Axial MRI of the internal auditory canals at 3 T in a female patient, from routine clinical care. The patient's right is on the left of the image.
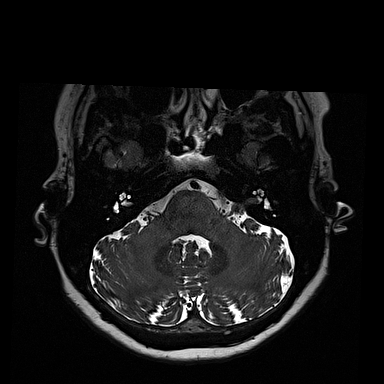
Heavily T2-weighted, slice 25 of 60 (counted upward, 0.5 mm apart).
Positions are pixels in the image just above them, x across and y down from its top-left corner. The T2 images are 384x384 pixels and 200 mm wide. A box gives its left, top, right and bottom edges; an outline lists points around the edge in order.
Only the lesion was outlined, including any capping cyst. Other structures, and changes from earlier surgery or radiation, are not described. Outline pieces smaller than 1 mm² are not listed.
Vestibular schwannoma on the left, outline (257, 198), (248, 198), (246, 201), (244, 201), (242, 203), (234, 203), (231, 206), (231, 210), (233, 212), (235, 212), (236, 214), (243, 214), (245, 212), (246, 207), (251, 206), (251, 205), (255, 205), (256, 203), (258, 203). It measures 15 x 7.1 mm on this slice (longest diameter and the width at right angles to it). Compared with the bright fluid it appears gray.
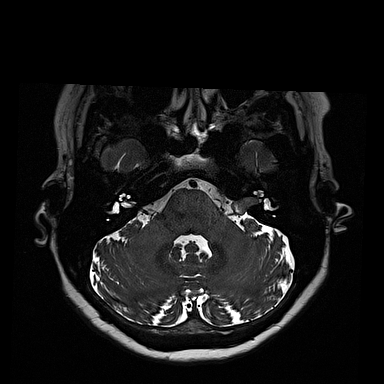
1 mm higher: slice 27/60.
Schwannoma, outline (259, 201), (253, 197), (246, 197), (246, 198), (242, 198), (238, 201), (234, 201), (231, 204), (231, 207), (232, 207), (235, 214), (243, 215), (248, 208), (250, 208), (253, 205), (258, 204). It measures 15 x 8.8 mm on this slice (longest diameter and the width at right angles to it). Compared with the bright fluid it appears gray.
These levels pass through the lower part of a left vestibular schwannoma that spans 6.5 mm from bottom to top.